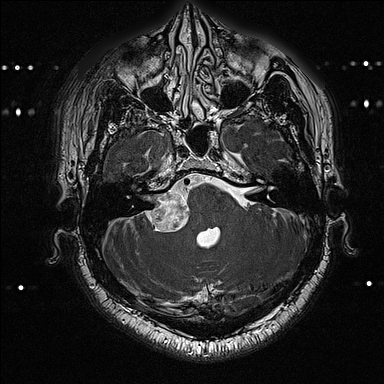
MRI through the posterior fossa, axial plane, 1.5 T. 51-year-old man; planning study for stereotactic radiosurgery. Anterior is up and the patient's left is on the viewer's right.
Slice 21 of 40, high-resolution T2-weighted (1.5 mm spacing, numbered from below).
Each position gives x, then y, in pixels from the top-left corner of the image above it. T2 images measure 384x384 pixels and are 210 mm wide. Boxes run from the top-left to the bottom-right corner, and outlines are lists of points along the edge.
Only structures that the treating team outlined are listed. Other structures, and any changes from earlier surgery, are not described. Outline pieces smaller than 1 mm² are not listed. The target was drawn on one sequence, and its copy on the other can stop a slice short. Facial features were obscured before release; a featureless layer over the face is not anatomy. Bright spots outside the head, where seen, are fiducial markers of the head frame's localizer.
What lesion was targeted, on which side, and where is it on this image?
On the patient's right side there is an acoustic neuroma (vestibular schwannoma): outline (187,222), (175,231), (164,231), (159,229), (154,225), (152,218), (152,212), (155,208), (154,202), (147,198), (146,195), (169,192), (180,194), (189,209). On this slice it is 27 mm along its longest axis and 22 mm across.
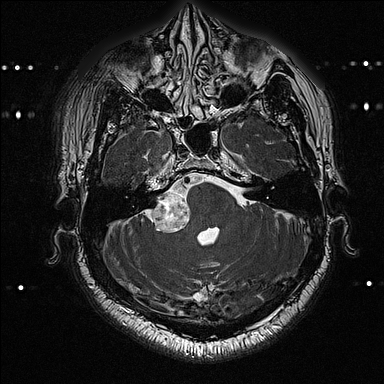
Slice 22 of 40, high-resolution T2-weighted.
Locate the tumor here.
Tumor: outline (190,209), (190,216), (188,222), (177,231), (170,232), (161,230), (154,221), (153,212), (157,204), (157,198), (164,192), (171,192), (181,195). On this slice it is 22 mm along its longest axis and 20 mm across.
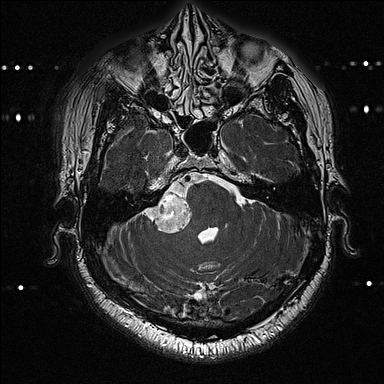
Slice 23 of 40, high-resolution T2-weighted.
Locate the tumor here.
Tumor: outline (190,209), (191,214), (189,221), (184,228), (178,231), (172,233), (164,231), (160,228), (156,221), (156,206), (164,194), (167,193), (174,193), (183,197). On this slice it is 22 mm along its longest axis and 20 mm across.
These levels pass through the middle part of a right acoustic neuroma (vestibular schwannoma) that spans 24 mm from bottom to top.